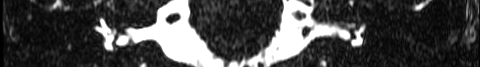
Coronal MRI of the internal auditory canals at 3 T in a male patient, from routine clinical care. The patient's right is on the left of the image.
Slice 39 of 85, thin-slice T2-weighted (0.3 mm spacing, numbered from anterior to posterior).
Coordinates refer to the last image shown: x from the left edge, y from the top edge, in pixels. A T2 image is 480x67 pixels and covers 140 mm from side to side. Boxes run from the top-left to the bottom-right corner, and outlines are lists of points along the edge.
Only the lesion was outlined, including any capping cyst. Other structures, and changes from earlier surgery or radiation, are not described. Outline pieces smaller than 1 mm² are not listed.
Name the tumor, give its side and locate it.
Left vestibular schwannoma: box left=304, top=26, right=313, bottom=36. It measures 3.5 x 2.4 mm on this slice (longest diameter and the width at right angles to it).
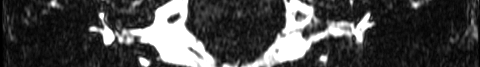
Slice 43 of 85, 1.2 mm further back.
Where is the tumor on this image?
Schwannoma, box left=303, top=23, right=327, bottom=41. It measures 7.7 x 4.7 mm on this slice (longest diameter and the width at right angles to it).
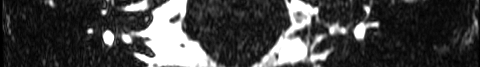
Slice 47 of 85, 1.2 mm further back.
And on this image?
Schwannoma, outline [328, 27], [324, 23], [318, 23], [314, 16], [312, 18], [311, 23], [306, 25], [302, 29], [302, 31], [300, 31], [300, 33], [296, 35], [301, 38], [302, 43], [315, 44], [314, 37], [317, 34], [323, 34], [325, 32], [328, 32]. It measures 9.6 x 8 mm on this slice (longest diameter and the width at right angles to it).
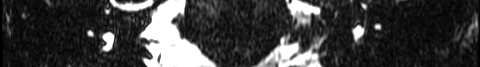
Slice 51 of 85, 1.2 mm further back.
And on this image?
Schwannoma, outline [321, 16], [311, 16], [312, 21], [309, 25], [303, 27], [298, 26], [290, 31], [291, 35], [288, 43], [297, 43], [299, 45], [298, 52], [307, 52], [312, 44], [319, 44], [318, 38], [320, 36], [330, 34], [329, 29], [322, 23]. It measures 13 x 9.8 mm on this slice (longest diameter and the width at right angles to it). Compared with the bright fluid it appears gray.
These levels pass through the front part of a left vestibular schwannoma that spans 14 mm from front to back.